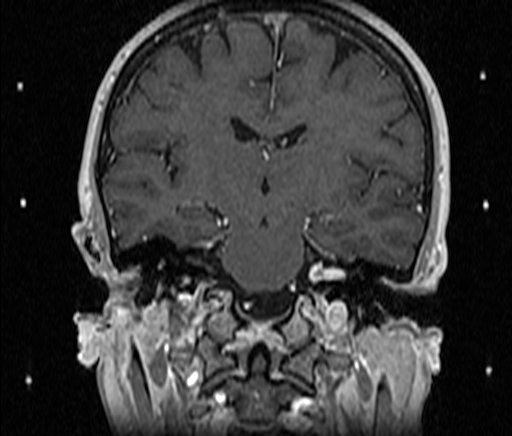
Coronal reformats of a 1.5 T MRI of the head in a 70-year-old woman, acquired in the axial plane for Gamma Knife radiosurgery planning. The head is up and the patient's right is on the left of the image.
Coronal view, T1-weighted with contrast.
FINDINGS:
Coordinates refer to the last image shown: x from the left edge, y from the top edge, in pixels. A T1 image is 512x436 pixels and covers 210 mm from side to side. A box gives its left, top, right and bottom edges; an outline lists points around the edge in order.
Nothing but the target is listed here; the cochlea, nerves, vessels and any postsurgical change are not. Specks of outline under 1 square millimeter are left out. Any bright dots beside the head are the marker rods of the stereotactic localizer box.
On the patient's left side there is a vestibular schwannoma (acoustic neuroma): box [309, 262, 346, 283]. It measures 15 mm from side to side and 8.6 mm from top to bottom in this plane. The enhancement is patchy, and part of the lesion stays darker.
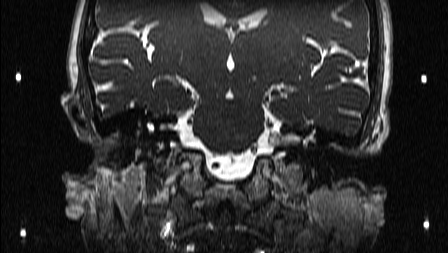
The same plane, CISS.
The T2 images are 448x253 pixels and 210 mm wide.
Schwannoma, box [269, 130, 301, 147]. It measures 15 mm from side to side and 8 mm from top to bottom in this plane. It is darker than the cerebrospinal fluid.
IMPRESSION:
From the outlines on all axial T1 slices, the tumor spans 16 mm from side to side, 8.3 mm from front to back and 9 mm from bottom to top; its volume is 0.40 cm³.